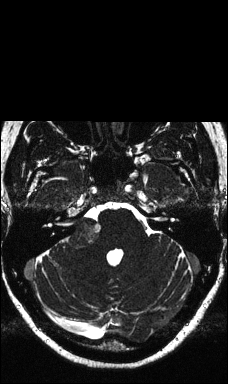
Axial MRI of the internal auditory canals at 1.5 T in a woman, from routine clinical care. The patient's right is on the left of the image.
High-resolution T2-weighted (CISS) image, slice 26/48 from the bottom; slice spacing 0.6 mm.
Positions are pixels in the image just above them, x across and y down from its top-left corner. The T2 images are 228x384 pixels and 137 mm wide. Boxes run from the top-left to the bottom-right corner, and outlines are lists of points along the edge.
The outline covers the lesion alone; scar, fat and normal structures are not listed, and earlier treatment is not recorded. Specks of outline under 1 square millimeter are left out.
Right acoustic neuroma (vestibular schwannoma): outline (102,225), (100,225), (92,218), (83,218), (83,217), (75,218), (74,222), (76,223), (77,227), (76,230), (71,234), (69,239), (71,247), (73,249), (79,250), (93,245), (100,236). On this slice it is 23 mm along its longest axis and 19 mm across. It is darker than the cerebrospinal fluid.
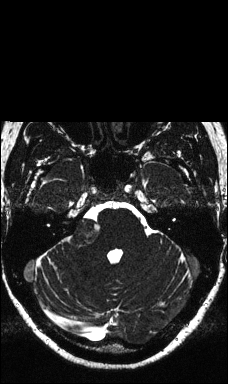
Slice 28 of 48.
The tumor on this image: outline (96,220), (93,220), (92,218), (84,218), (84,219), (81,218), (78,221), (74,231), (73,238), (72,238), (74,246), (78,248), (87,247), (95,243), (98,240), (101,234), (101,227). On this slice it is 20 mm along its longest axis and 16 mm across.
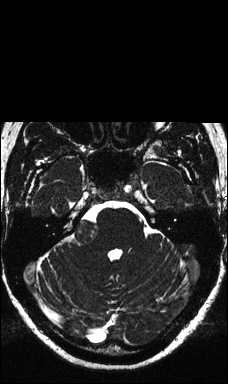
Slice 30 of 48.
The tumor on this image: outline (81,219), (81,220), (79,220), (79,222), (77,223), (77,226), (76,226), (75,238), (81,244), (86,244), (86,243), (90,244), (94,240), (95,236), (97,235), (98,226), (89,222), (88,220). On this slice it is 16 mm along its longest axis and 15 mm across. Compared with the bright fluid it appears gray.
These levels pass through the upper part of the tumor, which is 17 mm tall in all.